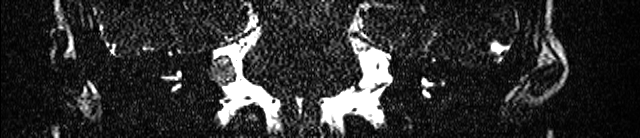
Routine clinical MRI of the inner ear region (coronal, 1.5 T), man; right side of the patient on the left. These are multiplanar reformats.
Thin-slice T2-weighted, slice 73 of 136 (counted from the front, 0.4 mm apart).
Findings:
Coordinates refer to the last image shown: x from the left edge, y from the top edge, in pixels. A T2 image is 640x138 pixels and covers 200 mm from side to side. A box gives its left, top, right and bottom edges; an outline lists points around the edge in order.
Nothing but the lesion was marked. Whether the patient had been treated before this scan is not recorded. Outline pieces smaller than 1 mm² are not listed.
There is a right-sided vestibular schwannoma (acoustic neuroma), box {"x1": 203, "y1": 55, "x2": 237, "y2": 85}. On this slice it is 11 mm along its longest axis and 9.6 mm across. Compared with the bright fluid it appears gray.
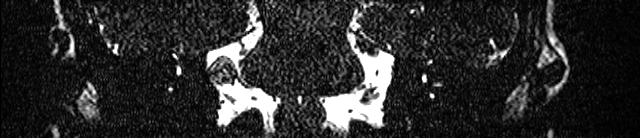
Slice 76 of 136, 1.2 mm further back.
The tumor on this image: box {"x1": 207, "y1": 55, "x2": 236, "y2": 85}. On this slice it is 9.9 mm along its longest axis and 9.3 mm across.
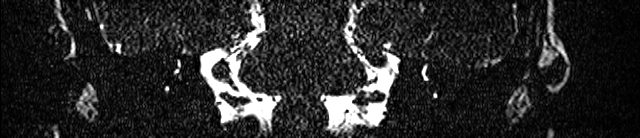
Slice 79 of 136, 1.2 mm further back.
The tumor on this image: box {"x1": 211, "y1": 60, "x2": 233, "y2": 83}. On this slice it is 7.9 mm along its longest axis and 6.4 mm across.
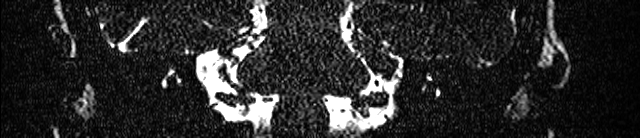
Slice 82 of 136, 1.2 mm further back.
The tumor on this image: box {"x1": 217, "y1": 65, "x2": 230, "y2": 81}. On this slice it is 5.3 mm along its longest axis and 3.8 mm across.
Impression:
These levels pass through the back part of a right vestibular schwannoma (acoustic neuroma) that spans 11 mm from front to back.